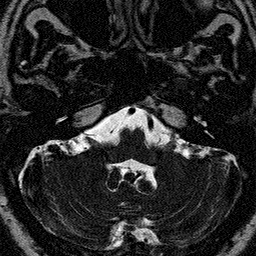
Axial 1 T MRI through the temporal bones and posterior fossa of a male patient; standard radiological display.
T2-weighted, slice 8 of 30 (counted upward, 0.7 mm apart).
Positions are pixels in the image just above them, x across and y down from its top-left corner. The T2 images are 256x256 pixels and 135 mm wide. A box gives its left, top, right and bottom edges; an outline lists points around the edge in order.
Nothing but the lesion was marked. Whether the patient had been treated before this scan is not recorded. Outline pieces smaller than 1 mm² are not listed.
Left vestibular schwannoma (acoustic neuroma): box {"x1": 171, "y1": 131, "x2": 180, "y2": 140}. Longest in-plane diameter 5.3 mm, perpendicular width 5.1 mm. This slice clips the lower edge of the tumor.
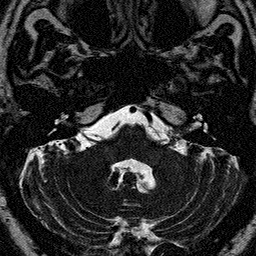
Slice 10 of 30.
Schwannoma, outline (192 126), (187 125), (181 129), (175 129), (173 127), (169 127), (167 135), (170 144), (176 144), (177 141), (179 141), (182 137), (191 132), (193 129). Longest in-plane diameter 15 mm, perpendicular width 9.3 mm. It is darker than the cerebrospinal fluid.
These levels pass through the lower part of a left vestibular schwannoma (acoustic neuroma) that spans 8.4 mm from bottom to top.